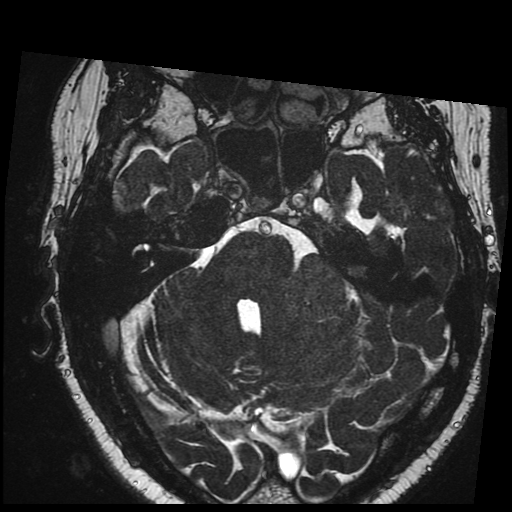
Routine clinical MRI of the inner ear region (axial, 1.5 T), male patient; right side of the patient on the left.
Slice 44 of 64, heavily T2-weighted 3D FIESTA (0.5 mm spacing, numbered from below).
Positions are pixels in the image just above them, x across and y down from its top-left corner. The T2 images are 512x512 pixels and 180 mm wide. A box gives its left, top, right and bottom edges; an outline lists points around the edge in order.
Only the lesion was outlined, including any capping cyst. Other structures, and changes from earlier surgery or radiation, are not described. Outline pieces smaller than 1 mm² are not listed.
Left vestibular schwannoma: 2 parts, box x1=284, y1=253, x2=347, y2=323; box x1=351, y1=265, x2=364, y2=278. Its signal is lower than that of CSF on this sequence.
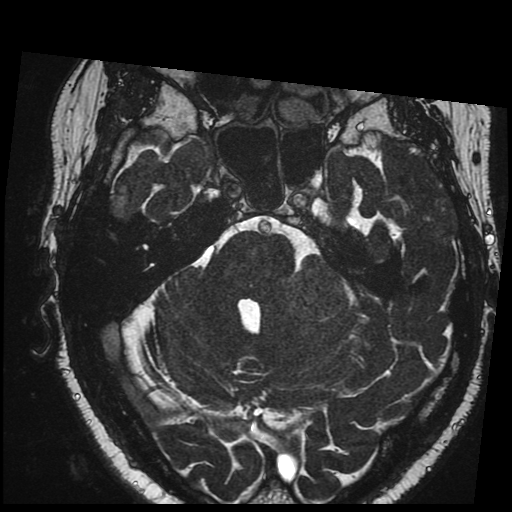
Slice 46 of 64, 1 mm higher.
Schwannoma, 2 parts, box x1=285, y1=254, x2=349, y2=323; box x1=352, y1=269, x2=364, y2=275. Its signal is lower than that of CSF on this sequence.
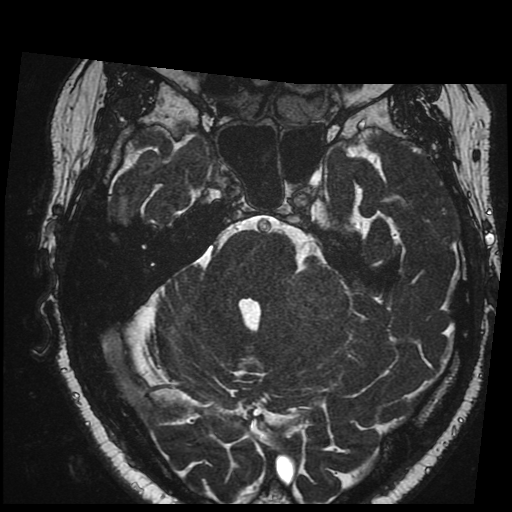
Slice 48 of 64, 1 mm higher.
Schwannoma, box x1=285, y1=256, x2=349, y2=323. On this slice it is 25 mm along its longest axis and 21 mm across.
These levels pass through the upper part of a left vestibular schwannoma that spans 26 mm from bottom to top.